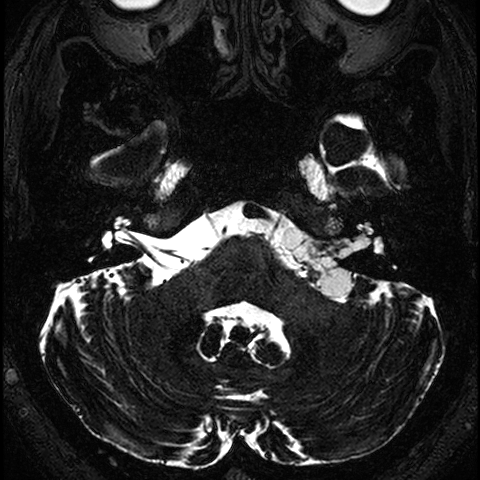
Axial MRI of the internal auditory canals at 3 T in a male patient, from routine clinical care. The patient's right is on the left of the image.
Slice 15 of 40, heavily T2-weighted (0.5 mm spacing, numbered from below).
Findings:
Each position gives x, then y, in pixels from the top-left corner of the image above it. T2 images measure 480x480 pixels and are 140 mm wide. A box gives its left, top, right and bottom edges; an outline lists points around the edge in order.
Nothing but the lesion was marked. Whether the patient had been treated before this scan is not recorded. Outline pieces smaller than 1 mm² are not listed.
On the patient's left side there is a vestibular schwannoma: outline [288, 227], [282, 236], [283, 245], [306, 266], [304, 279], [308, 286], [329, 297], [346, 296], [352, 288], [353, 276], [339, 263], [369, 245], [371, 240], [367, 237], [352, 237], [343, 241], [317, 240], [300, 228]. On this slice it is 26 mm along its longest axis and 23 mm across. Compared with the bright fluid it appears gray.
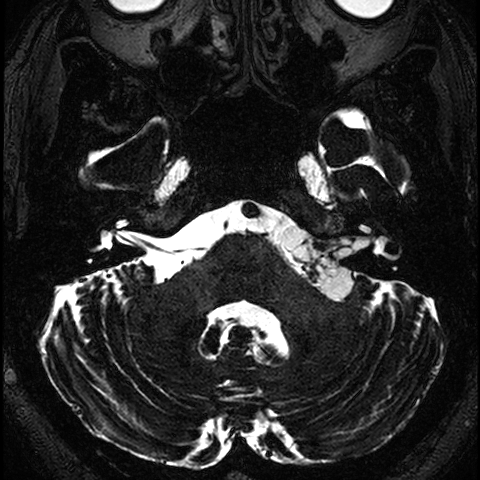
Slice 17 of 40.
Tumor: outline [286, 227], [283, 230], [285, 246], [296, 261], [303, 263], [307, 282], [326, 298], [337, 302], [345, 301], [354, 288], [354, 278], [340, 262], [352, 256], [355, 251], [366, 248], [369, 243], [352, 236], [319, 239], [294, 225]. On this slice it is 28 mm along its longest axis and 21 mm across. Compared with the bright fluid it appears gray.
Impression:
These levels pass through the middle part of a left vestibular schwannoma that spans 13 mm from bottom to top.